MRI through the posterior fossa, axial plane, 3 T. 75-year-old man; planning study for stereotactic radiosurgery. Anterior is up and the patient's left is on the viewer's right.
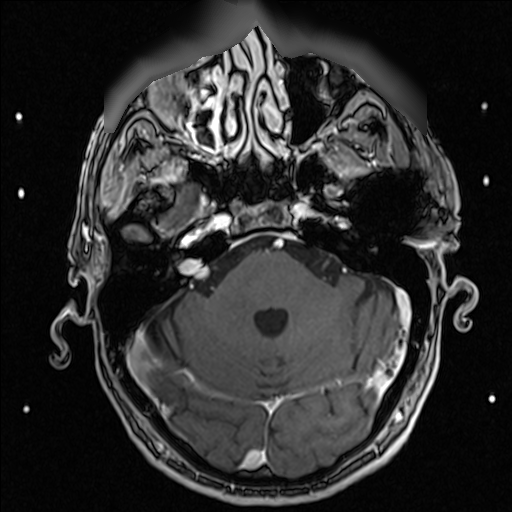
Contrast-enhanced T1-weighted, slice 36 of 120 (counted upward, 1.5 mm apart).
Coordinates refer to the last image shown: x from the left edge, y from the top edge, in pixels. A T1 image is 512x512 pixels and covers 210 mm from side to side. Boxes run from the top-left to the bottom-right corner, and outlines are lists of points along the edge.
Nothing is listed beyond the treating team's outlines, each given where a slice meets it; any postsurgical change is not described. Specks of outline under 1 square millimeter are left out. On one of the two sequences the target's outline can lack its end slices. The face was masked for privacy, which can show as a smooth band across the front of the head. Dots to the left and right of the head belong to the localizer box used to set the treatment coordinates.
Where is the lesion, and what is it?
There is a right-sided vestibular schwannoma (acoustic neuroma), outline (x=178, y=266), (x=187, y=259), (x=193, y=259), (x=208, y=266), (x=209, y=269), (x=209, y=274), (x=204, y=279), (x=196, y=279), (x=193, y=275), (x=187, y=275), (x=181, y=273), (x=178, y=268). It measures 13 x 7.6 mm on this slice (longest diameter and the width at right angles to it). The lesion enhances.
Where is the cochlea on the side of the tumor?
Right cochlea: 2 parts, box x1=172, y1=252, x2=179, y2=259; box x1=181, y1=253, x2=184, y2=256.
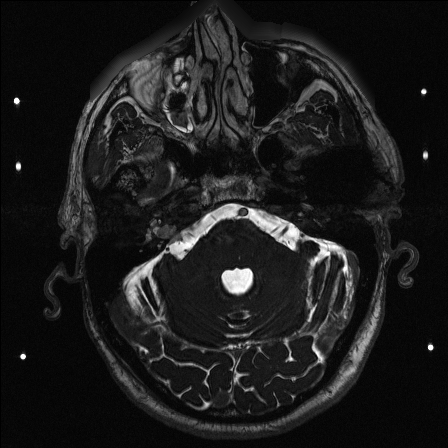
Nearly the same level, CISS, slice 31/80.
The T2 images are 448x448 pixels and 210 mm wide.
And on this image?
Tumor: outline (x=182, y=239), (x=177, y=242), (x=172, y=242), (x=171, y=240), (x=160, y=238), (x=158, y=232), (x=160, y=229), (x=164, y=226), (x=169, y=225), (x=169, y=227), (x=175, y=228), (x=181, y=233). It measures 12 x 6.9 mm on this slice (longest diameter and the width at right angles to it). It is darker than the cerebrospinal fluid.
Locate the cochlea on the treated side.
Right cochlea: 2 parts, box x1=151, y1=220, x2=156, y2=226; box x1=158, y1=220, x2=161, y2=224.
This level passes through the lower part of a right vestibular schwannoma (acoustic neuroma) that spans 9 mm from bottom to top.
At their closest over all slices, the outlines of the tumor and the cochlea are 1.3 mm apart.